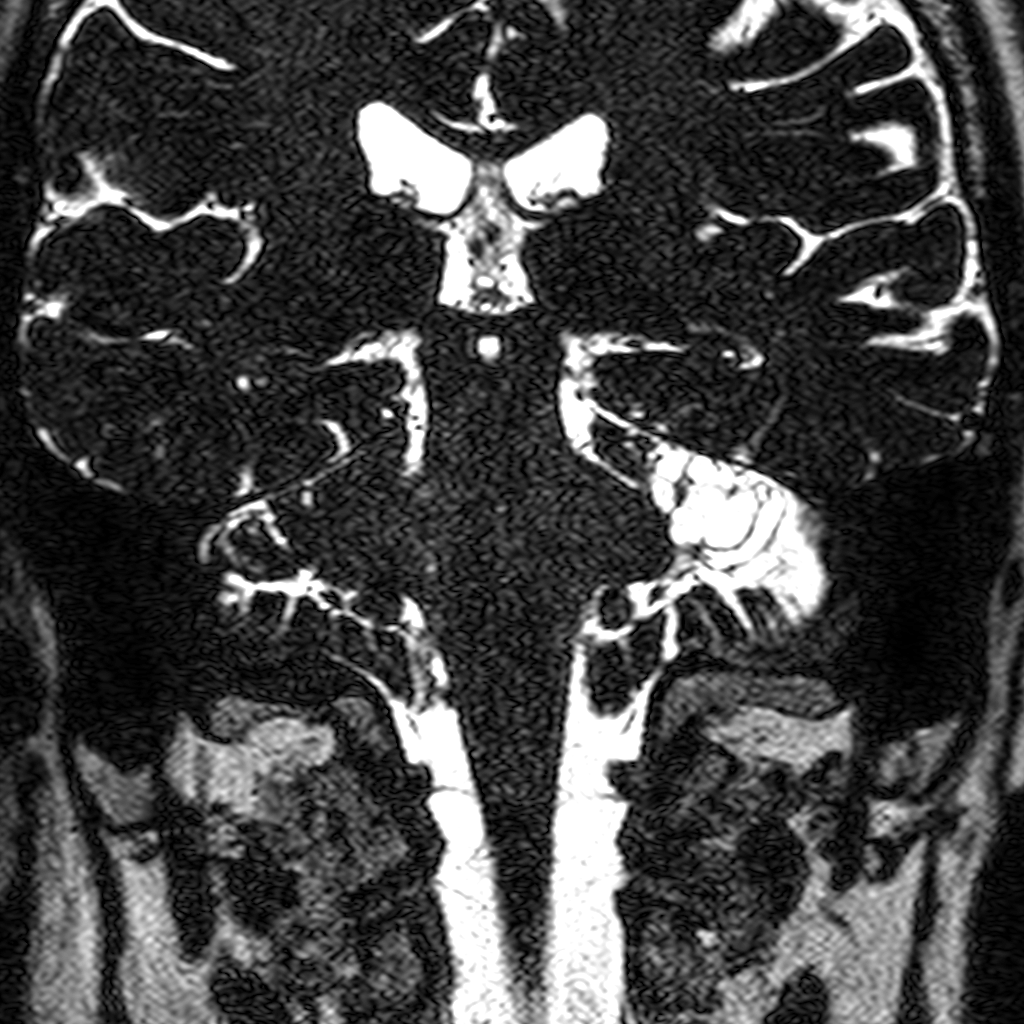
Routine MRI of the internal auditory meatuses and cerebellopontine angles, coronal plane, 1.5 T, male patient. The patient's left is on the viewer's right.
T2-weighted 3D DRIVE, slice 53 of 70 (counted from the front, 0.6 mm apart).
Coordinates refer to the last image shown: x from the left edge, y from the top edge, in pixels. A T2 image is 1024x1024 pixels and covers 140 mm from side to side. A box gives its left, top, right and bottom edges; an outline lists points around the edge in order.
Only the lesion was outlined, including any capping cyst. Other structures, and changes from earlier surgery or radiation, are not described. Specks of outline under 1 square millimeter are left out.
Left vestibular schwannoma: box x1=665, y1=546, x2=708, y2=559. Longest in-plane diameter 5.9 mm, perpendicular width 2.1 mm.
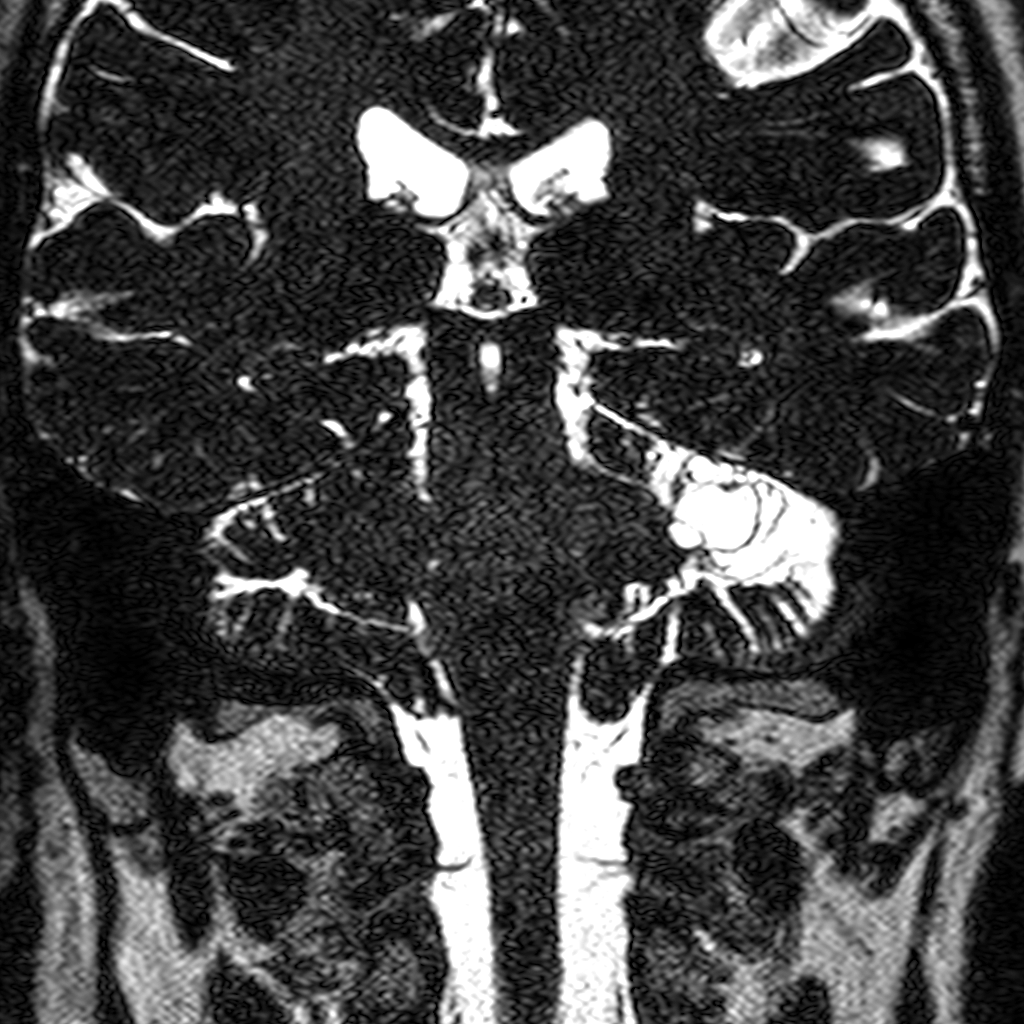
Slice 55 of 70, 1.2 mm further back.
The tumor on this image: box x1=676, y1=548, x2=709, y2=558. Longest in-plane diameter 4.5 mm, perpendicular width 1.6 mm.
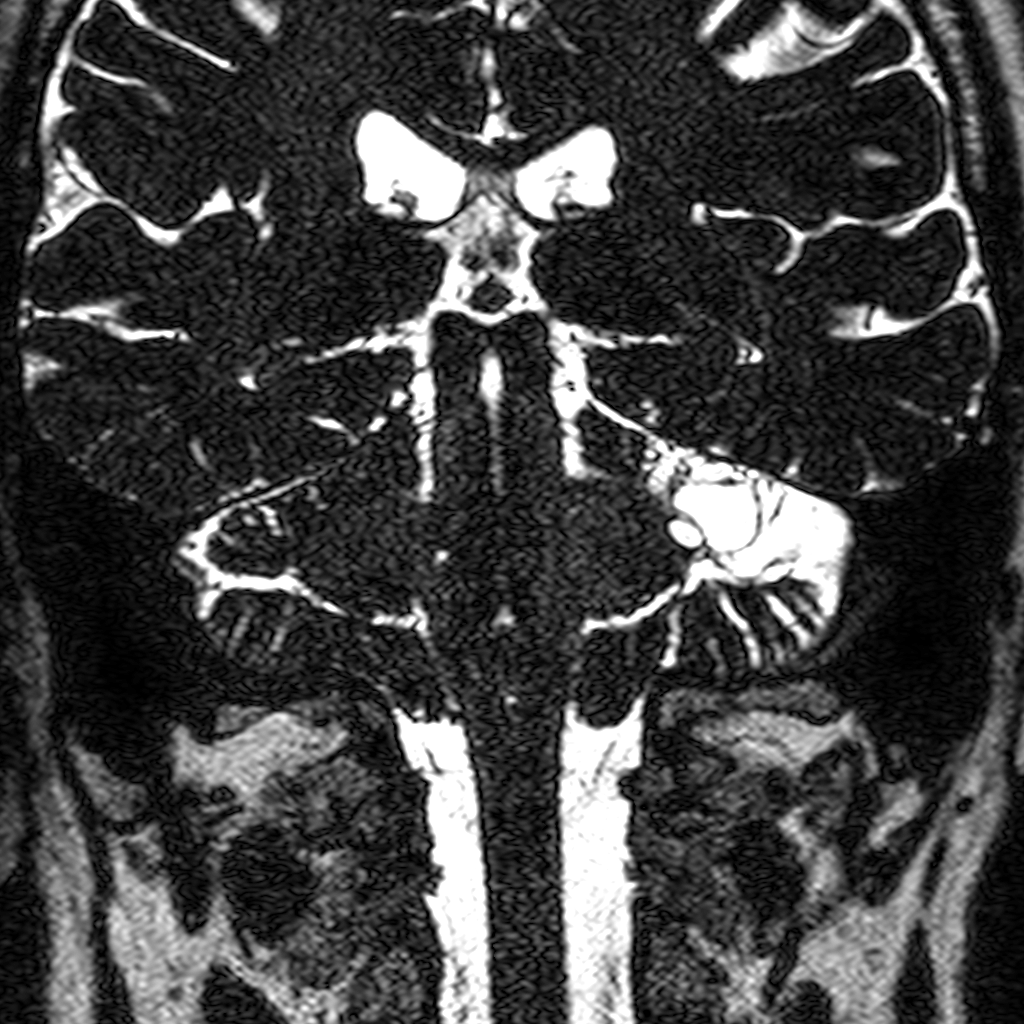
Slice 57 of 70, 1.2 mm further back.
The tumor on this image: box x1=688, y1=549, x2=709, y2=558. Longest in-plane diameter 3 mm, perpendicular width 1.6 mm.
These levels pass through the back part of the tumor, which measures 20 mm from front to back in all.